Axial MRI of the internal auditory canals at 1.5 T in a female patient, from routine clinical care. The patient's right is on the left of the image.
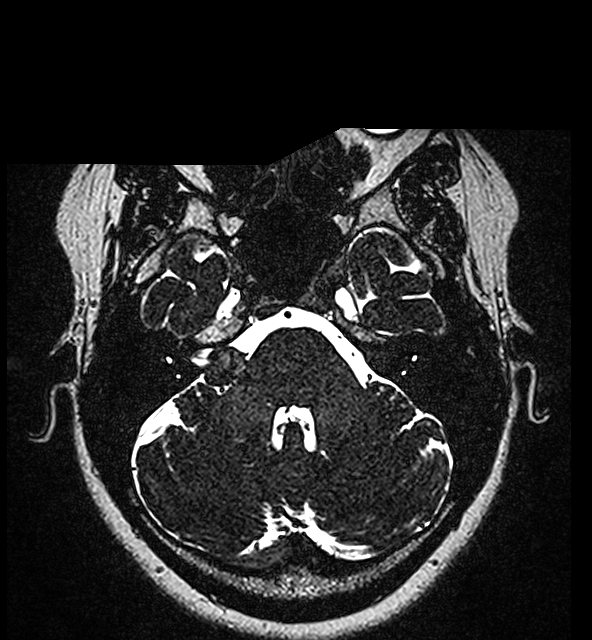
Slice 40 of 72, heavily T2-weighted (0.6 mm spacing, numbered from below).
Findings:
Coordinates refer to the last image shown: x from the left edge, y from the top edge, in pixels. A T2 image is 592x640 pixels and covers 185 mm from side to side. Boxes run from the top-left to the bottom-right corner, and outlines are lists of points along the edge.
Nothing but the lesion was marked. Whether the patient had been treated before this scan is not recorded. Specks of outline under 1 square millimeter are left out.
Vestibular schwannoma (acoustic neuroma) on the right, box (x1=205 y1=347 x2=248 y2=386). It measures 15 x 13 mm on this slice (longest diameter and the width at right angles to it). Its signal is lower than that of CSF on this sequence.
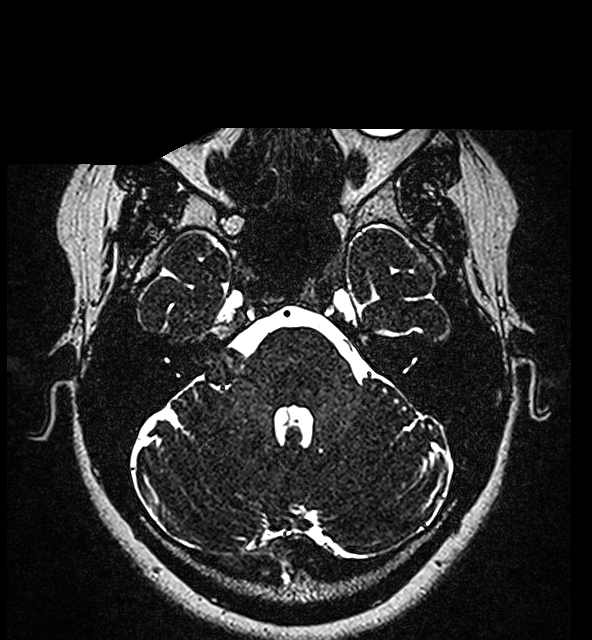
1.2 mm higher: slice 42/72.
Tumor: box (x1=205 y1=348 x2=246 y2=385). It measures 14 x 12 mm on this slice (longest diameter and the width at right angles to it).
Impression:
These levels pass through the middle part of a right vestibular schwannoma (acoustic neuroma) that spans 12 mm from bottom to top.